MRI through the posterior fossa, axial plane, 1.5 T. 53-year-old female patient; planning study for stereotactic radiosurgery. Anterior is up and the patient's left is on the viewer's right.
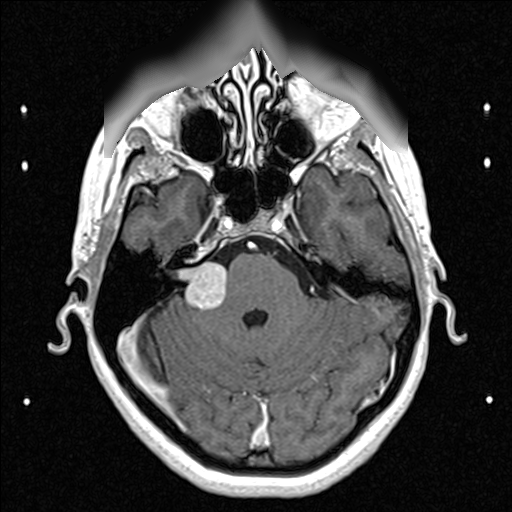
T1-weighted with contrast, slice 40 of 120 (counted upward, 1.5 mm apart).
FINDINGS:
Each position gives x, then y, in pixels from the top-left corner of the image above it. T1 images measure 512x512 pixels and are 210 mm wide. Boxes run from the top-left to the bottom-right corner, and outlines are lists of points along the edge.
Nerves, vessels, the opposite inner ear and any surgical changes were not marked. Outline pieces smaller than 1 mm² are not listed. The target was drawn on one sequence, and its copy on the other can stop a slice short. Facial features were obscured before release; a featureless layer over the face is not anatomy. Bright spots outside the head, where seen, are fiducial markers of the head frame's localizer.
On the patient's right side there is an acoustic neuroma (vestibular schwannoma): box {"left": 178, "top": 262, "right": 227, "bottom": 310}. Longest in-plane diameter 22 mm, perpendicular width 21 mm. Enhancement is strong and mostly uniform.
Summary:
This level passes through the middle part of the tumor, which is 18 mm tall in all.